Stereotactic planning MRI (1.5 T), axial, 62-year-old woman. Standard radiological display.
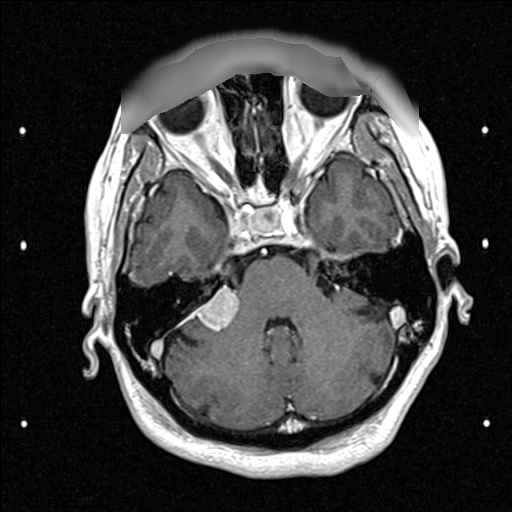
Slice 39 of 120, post-gadolinium T1-weighted (1.5 mm spacing, numbered from below).
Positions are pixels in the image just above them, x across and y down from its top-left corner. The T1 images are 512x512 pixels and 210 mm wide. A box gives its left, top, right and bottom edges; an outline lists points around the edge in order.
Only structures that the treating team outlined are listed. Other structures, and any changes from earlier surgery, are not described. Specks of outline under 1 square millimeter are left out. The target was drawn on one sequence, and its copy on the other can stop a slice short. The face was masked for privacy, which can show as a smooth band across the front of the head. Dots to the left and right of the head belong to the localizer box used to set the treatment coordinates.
Vestibular schwannoma on the right, outline (x=230, y=289), (x=235, y=295), (x=237, y=301), (x=233, y=321), (x=225, y=326), (x=215, y=326), (x=209, y=324), (x=201, y=317), (x=201, y=311), (x=220, y=290). Longest in-plane diameter 17 mm, perpendicular width 13 mm. It enhances strongly and fairly evenly.
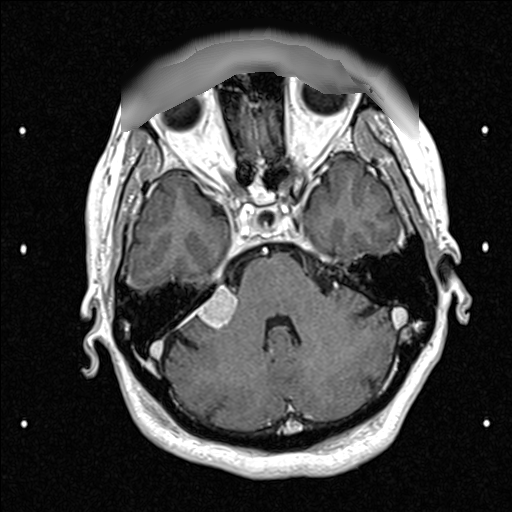
Slice 40 of 120, post-gadolinium T1-weighted.
The tumor on this image: outline (x=226, y=290), (x=232, y=294), (x=236, y=301), (x=237, y=306), (x=229, y=320), (x=221, y=324), (x=209, y=323), (x=203, y=317), (x=203, y=311), (x=206, y=303), (x=217, y=290), (x=219, y=289). Longest in-plane diameter 15 mm, perpendicular width 12 mm.
These levels pass through the upper part of the tumor, which is 21 mm tall in all.